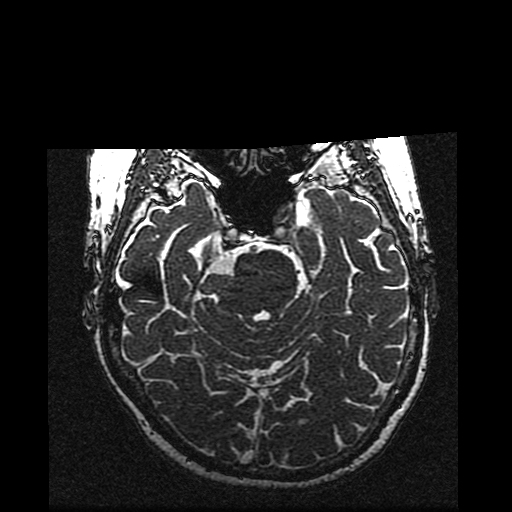
Axial MRI of the internal auditory canals at 1.5 T in a woman, from routine clinical care. The patient's right is on the left of the image. The slices are somewhat oblique; heights and depths follow the stack.
High-resolution T2-weighted (FIESTA) image, slice 88/116 from the bottom; slice spacing 0.4 mm.
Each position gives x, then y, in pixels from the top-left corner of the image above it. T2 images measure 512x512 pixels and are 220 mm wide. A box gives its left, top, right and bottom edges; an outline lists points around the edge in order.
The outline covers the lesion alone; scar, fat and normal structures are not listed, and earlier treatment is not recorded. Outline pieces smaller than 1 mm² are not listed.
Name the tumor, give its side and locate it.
There is a right-sided vestibular schwannoma (acoustic neuroma), box x1=200, y1=254, x2=237, y2=294. On this slice it is 21 mm along its longest axis and 13 mm across.
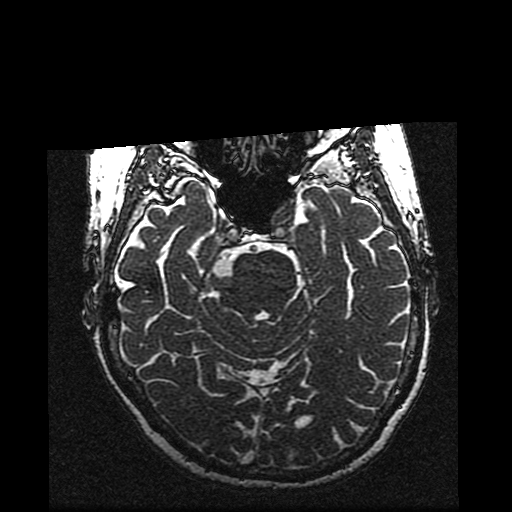
Slice 91 of 116.
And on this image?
Tumor: box x1=211, y1=258, x2=236, y2=288. On this slice it is 14 mm along its longest axis and 13 mm across.
These levels pass through the upper part of the tumor, which is 22 mm tall in all.